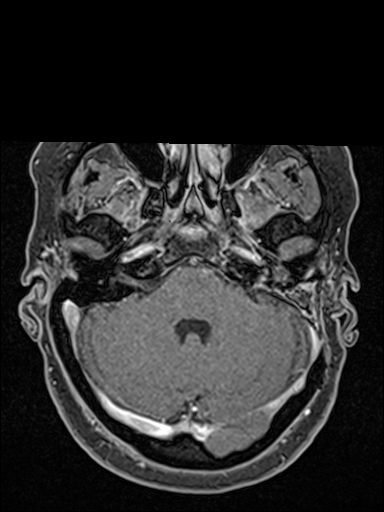
Axial MRI of the internal auditory canals at 1.5 T in a woman, from routine clinical care. The patient's right is on the left of the image.
Contrast-enhanced T1-weighted image, slice 17/36 from the bottom; slice spacing 0.9 mm.
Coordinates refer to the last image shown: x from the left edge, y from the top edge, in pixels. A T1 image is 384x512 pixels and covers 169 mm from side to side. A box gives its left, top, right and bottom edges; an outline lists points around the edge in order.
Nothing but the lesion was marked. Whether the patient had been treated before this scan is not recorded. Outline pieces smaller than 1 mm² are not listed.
On the patient's left side there is an acoustic neuroma (vestibular schwannoma): box x1=259, y1=274, x2=269, y2=283. On this slice it is 4.9 mm along its longest axis and 4 mm across. This is the lowest slice with a tumor outline.
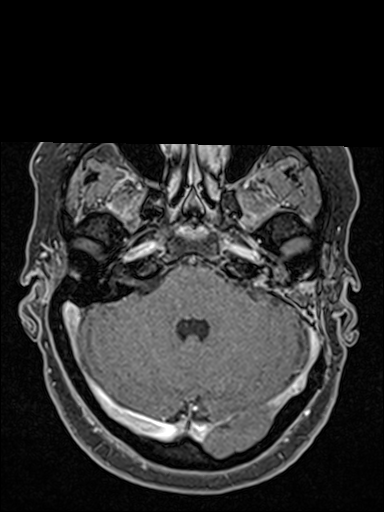
Slice 18 of 36, 0.9 mm higher.
Schwannoma, box x1=254, y1=275, x2=268, y2=287. On this slice it is 6.5 mm along its longest axis and 5.2 mm across. It is bright after contrast. This is the highest slice with a tumor outline.
Largest axial size 6.5 x 5.2 mm, craniocaudal extent 1.8 mm, volume 0.03 cm³ (from the T1 outlines on all slices).